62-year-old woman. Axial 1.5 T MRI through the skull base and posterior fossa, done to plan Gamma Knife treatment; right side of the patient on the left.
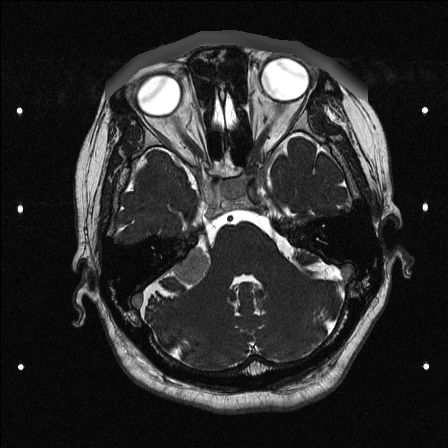
Slice 36 of 80, high-resolution T2-weighted (CISS) (1.5 mm spacing, numbered from below).
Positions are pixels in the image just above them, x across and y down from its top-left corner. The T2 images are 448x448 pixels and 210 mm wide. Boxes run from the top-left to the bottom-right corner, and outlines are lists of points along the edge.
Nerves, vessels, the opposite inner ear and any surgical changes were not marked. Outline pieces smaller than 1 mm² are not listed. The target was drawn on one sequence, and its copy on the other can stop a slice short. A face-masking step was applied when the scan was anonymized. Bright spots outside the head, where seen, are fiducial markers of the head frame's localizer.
Right vestibular schwannoma (acoustic neuroma): outline [203,249], [207,256], [208,269], [203,278], [195,283], [184,282], [179,280], [175,274], [175,269], [178,265], [186,258], [193,250], [197,248]. Longest in-plane diameter 18 mm, perpendicular width 13 mm. It is darker than the cerebrospinal fluid.
This level passes through the middle part of a right vestibular schwannoma (acoustic neuroma) that spans 21 mm from bottom to top.